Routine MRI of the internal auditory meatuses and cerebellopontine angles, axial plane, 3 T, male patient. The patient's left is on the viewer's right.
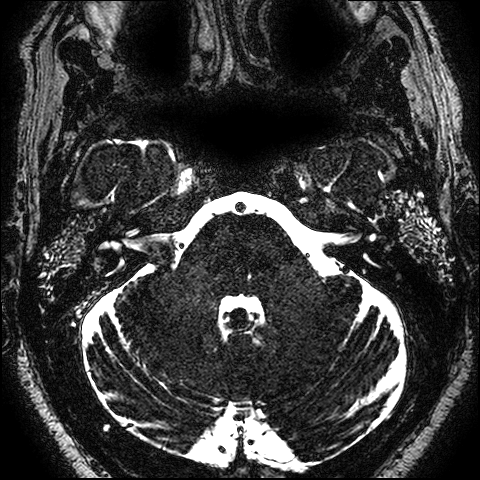
High-resolution T2-weighted (DRIVE) image, slice 29/45 from the bottom; slice spacing 0.4 mm.
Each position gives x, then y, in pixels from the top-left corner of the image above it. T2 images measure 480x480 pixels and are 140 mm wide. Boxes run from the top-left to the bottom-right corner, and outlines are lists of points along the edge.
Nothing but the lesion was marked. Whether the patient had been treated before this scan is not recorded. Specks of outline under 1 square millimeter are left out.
Vestibular schwannoma (acoustic neuroma) on the right, box {"left": 146, "top": 242, "right": 175, "bottom": 267}. On this slice it is 8.7 mm along its longest axis and 7.3 mm across. Compared with the bright fluid it appears gray.
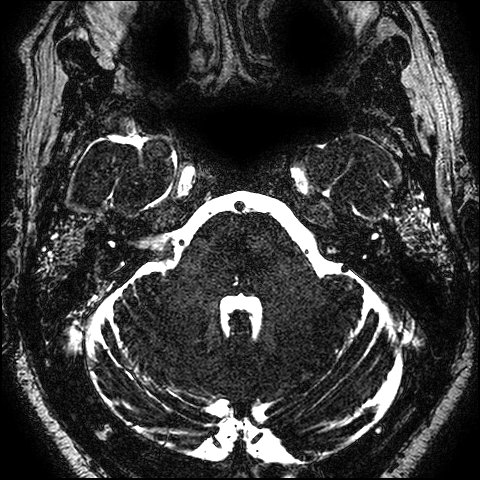
1.2 mm higher: slice 32/45.
The tumor on this image: box {"left": 162, "top": 244, "right": 173, "bottom": 259}. On this slice it is 5.1 mm along its longest axis and 3.4 mm across.
These levels pass through the upper part of a right vestibular schwannoma (acoustic neuroma) that spans 9.2 mm from bottom to top.